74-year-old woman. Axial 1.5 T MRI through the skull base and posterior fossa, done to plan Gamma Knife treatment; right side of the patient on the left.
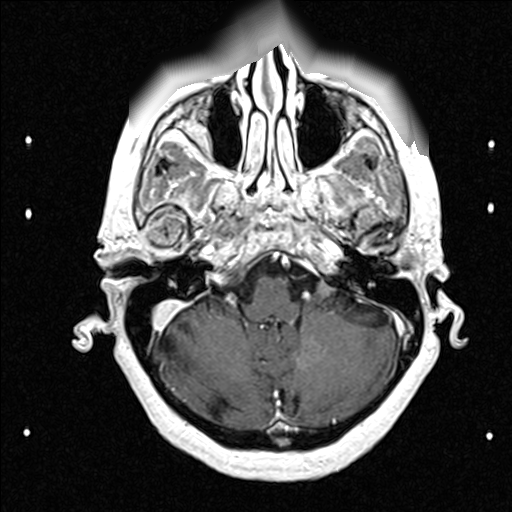
Contrast-enhanced T1-weighted 3D gradient-echo image, slice 33/120 from the bottom; slice spacing 1.5 mm.
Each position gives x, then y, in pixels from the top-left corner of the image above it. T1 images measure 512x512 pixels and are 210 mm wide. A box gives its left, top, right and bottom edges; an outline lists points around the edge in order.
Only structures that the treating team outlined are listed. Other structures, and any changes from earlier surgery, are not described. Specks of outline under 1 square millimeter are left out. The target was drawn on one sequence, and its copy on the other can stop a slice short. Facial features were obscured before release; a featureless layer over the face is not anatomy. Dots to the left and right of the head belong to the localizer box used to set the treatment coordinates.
On the patient's left side there is a vestibular schwannoma (acoustic neuroma): box x1=318, y1=280, x2=331, y2=296. Longest in-plane diameter 7 mm, perpendicular width 4.8 mm. The lesion enhances. This slice clips the lower edge of the tumor.
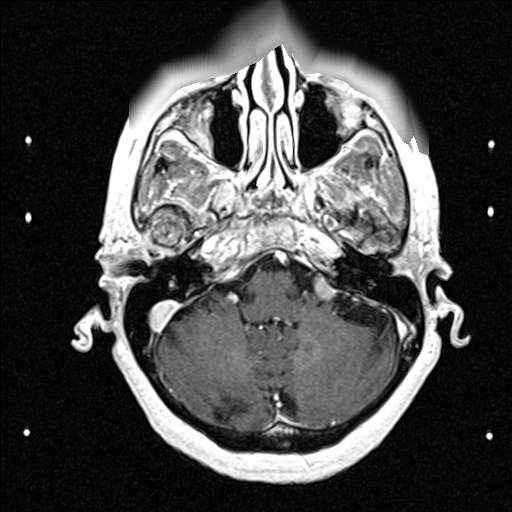
Contrast-enhanced T1-weighted 3D gradient-echo, one slice higher (34/120).
The tumor on this image: box x1=315, y1=276, x2=336, y2=300. Longest in-plane diameter 11 mm, perpendicular width 7.2 mm. It enhances strongly and fairly evenly.
These levels pass through the lower part of the tumor, which is 14 mm tall in all.